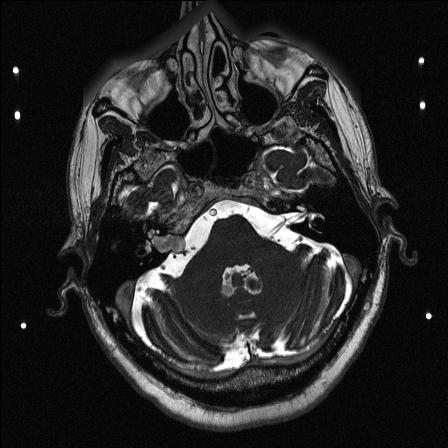
Axial MRI of the head at 1.5 T in a 66-year-old male patient, acquired for Gamma Knife radiosurgery planning. The patient's right is on the left of the image.
CISS, slice 26 of 80 (counted upward, 1.5 mm apart).
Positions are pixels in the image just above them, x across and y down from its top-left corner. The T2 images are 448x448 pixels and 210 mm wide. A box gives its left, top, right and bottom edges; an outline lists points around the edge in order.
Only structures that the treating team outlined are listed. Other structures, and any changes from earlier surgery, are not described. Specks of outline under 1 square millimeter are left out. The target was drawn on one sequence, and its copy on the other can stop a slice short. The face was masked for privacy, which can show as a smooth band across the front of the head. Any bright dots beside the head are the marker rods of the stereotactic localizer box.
Right vestibular schwannoma (acoustic neuroma): outline [186, 242], [183, 251], [177, 254], [171, 252], [161, 252], [156, 248], [153, 242], [156, 237], [170, 235], [182, 237]. Longest in-plane diameter 15 mm, perpendicular width 9.1 mm. Its signal is lower than that of CSF on this sequence.
Cochlea on the right, 2 parts, box left=147, top=229, right=155, bottom=238; box left=155, top=230, right=160, bottom=234.
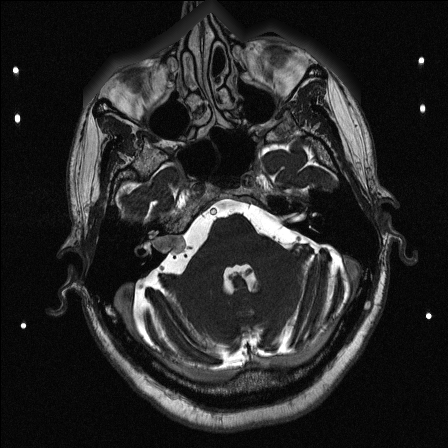
Slice 27 of 80, CISS.
Tumor: outline [186, 242], [184, 250], [177, 254], [162, 253], [155, 248], [153, 244], [154, 241], [157, 237], [167, 235], [182, 235]. Longest in-plane diameter 16 mm, perpendicular width 9.3 mm. Compared with the bright fluid it appears gray.
Cochlea on the right, box left=148, top=230, right=159, bottom=239.
These levels pass through the middle part of the tumor, which is 9 mm tall in all.
At its closest, the tumor reaches to within a millimeter of the cochlea.